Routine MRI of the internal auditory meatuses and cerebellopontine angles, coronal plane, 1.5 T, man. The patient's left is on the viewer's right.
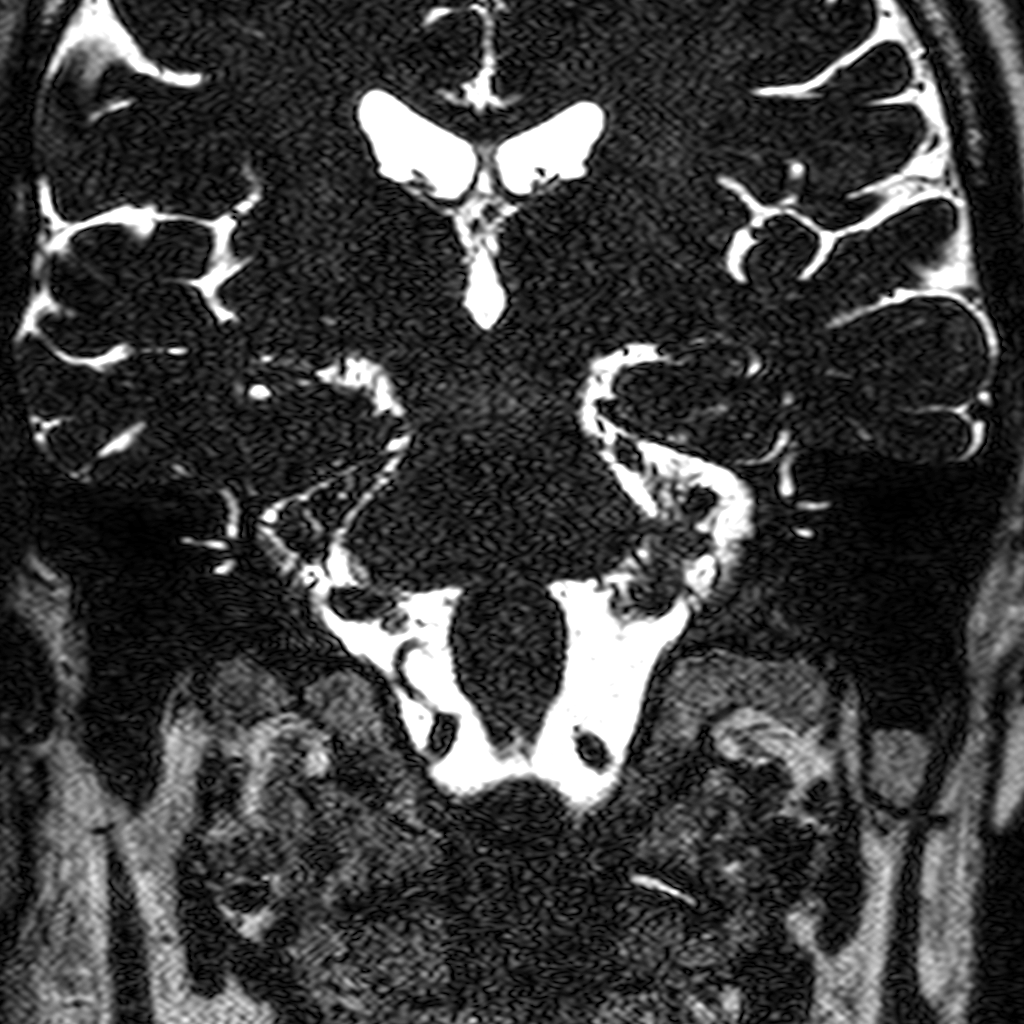
T2-weighted 3D DRIVE, slice 45 of 70 (counted from the front, 0.6 mm apart).
FINDINGS:
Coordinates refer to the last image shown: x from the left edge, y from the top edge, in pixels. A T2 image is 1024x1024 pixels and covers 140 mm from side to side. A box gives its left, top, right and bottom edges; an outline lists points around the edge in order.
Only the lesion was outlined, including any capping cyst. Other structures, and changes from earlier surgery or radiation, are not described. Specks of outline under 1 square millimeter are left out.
There is a left-sided vestibular schwannoma, outline [713,491], [687,490], [680,503], [663,507], [667,518], [647,525], [657,543], [640,547], [636,572], [623,584], [628,594], [676,599], [692,592], [687,571], [701,556], [717,551], [708,537], [695,533], [695,525], [716,505]. Longest in-plane diameter 18 mm, perpendicular width 11 mm. It is darker than the cerebrospinal fluid.
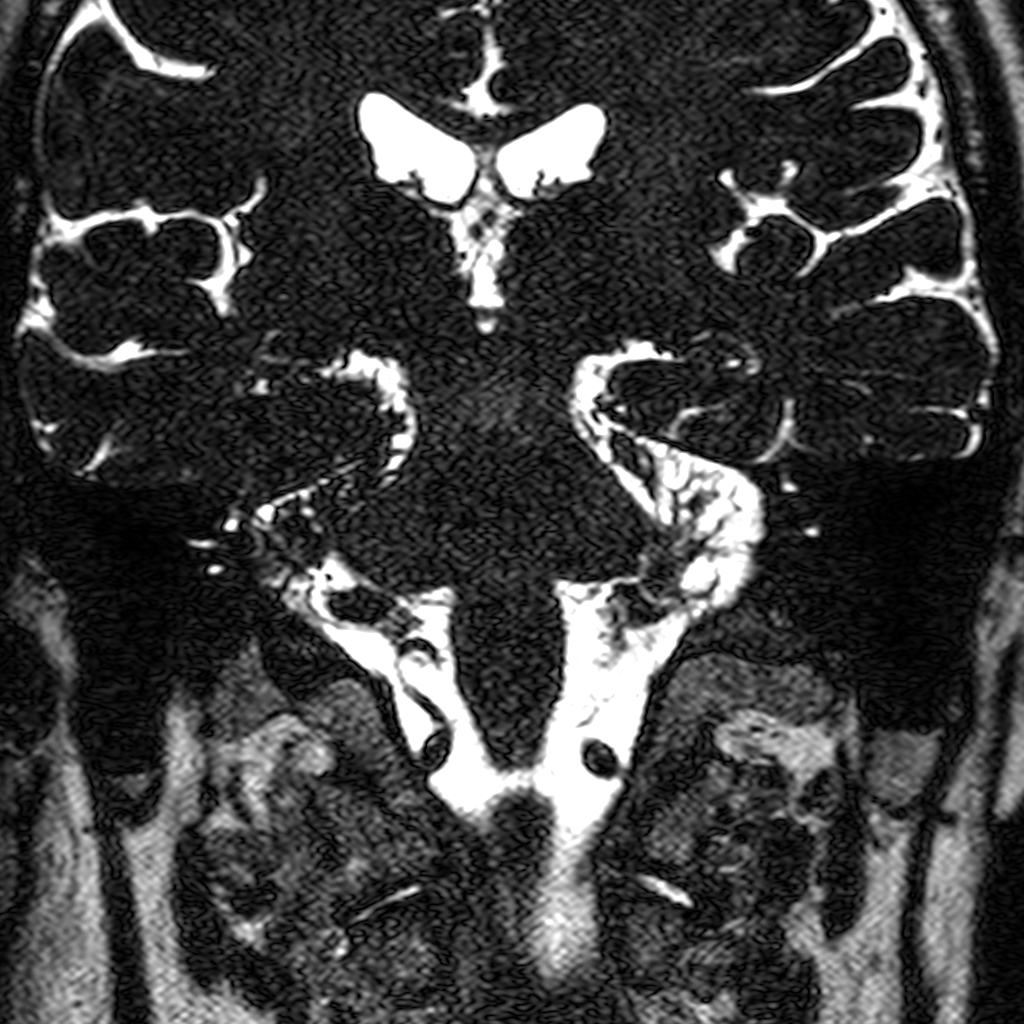
Slice 47 of 70, 1.2 mm further back.
Tumor: outline [712,497], [691,495], [679,504], [686,513], [681,525], [648,524], [655,543], [644,547], [644,557], [633,563], [631,581], [619,588], [650,597], [687,595], [686,572], [716,548], [708,539], [682,544], [677,536], [705,514]. Longest in-plane diameter 18 mm, perpendicular width 11 mm.
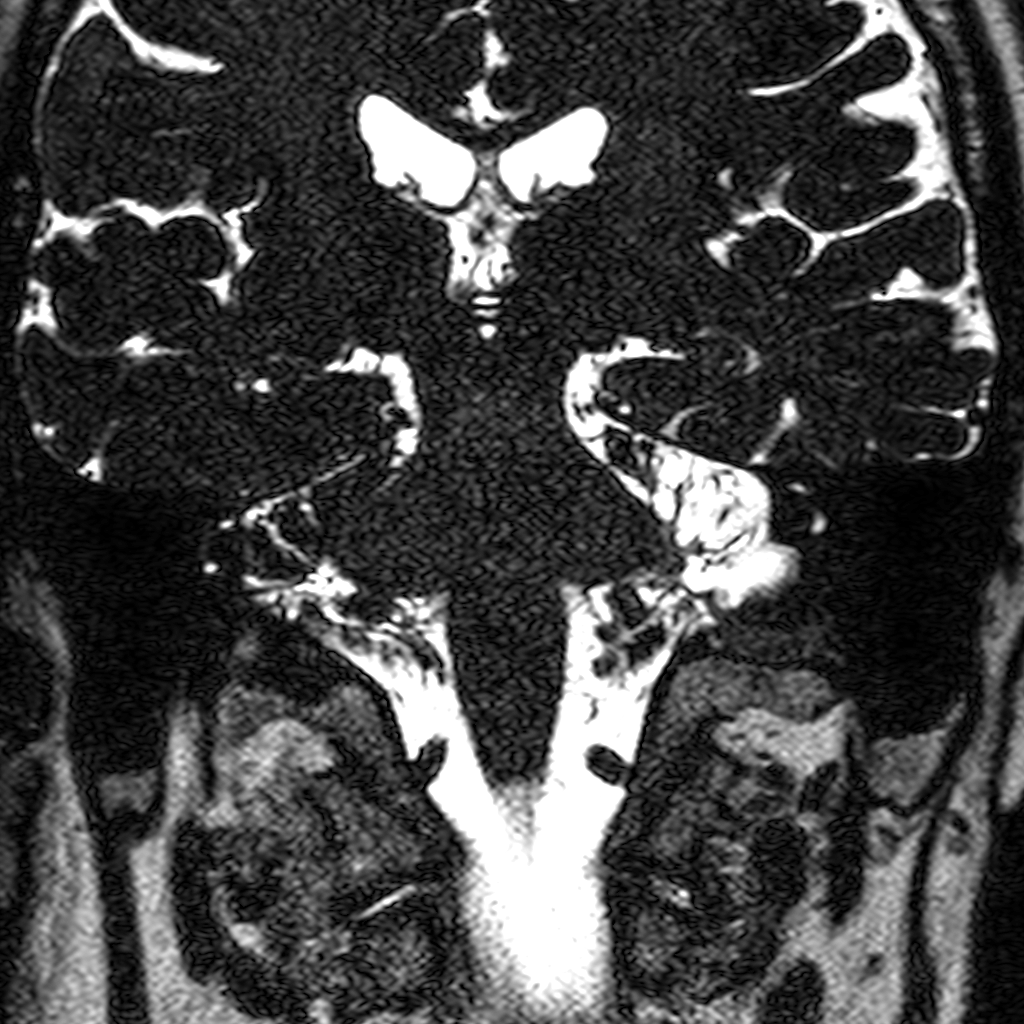
Slice 49 of 70, 1.2 mm further back.
Tumor: box {"left": 627, "top": 524, "right": 713, "bottom": 592}. Longest in-plane diameter 13 mm, perpendicular width 9.5 mm.
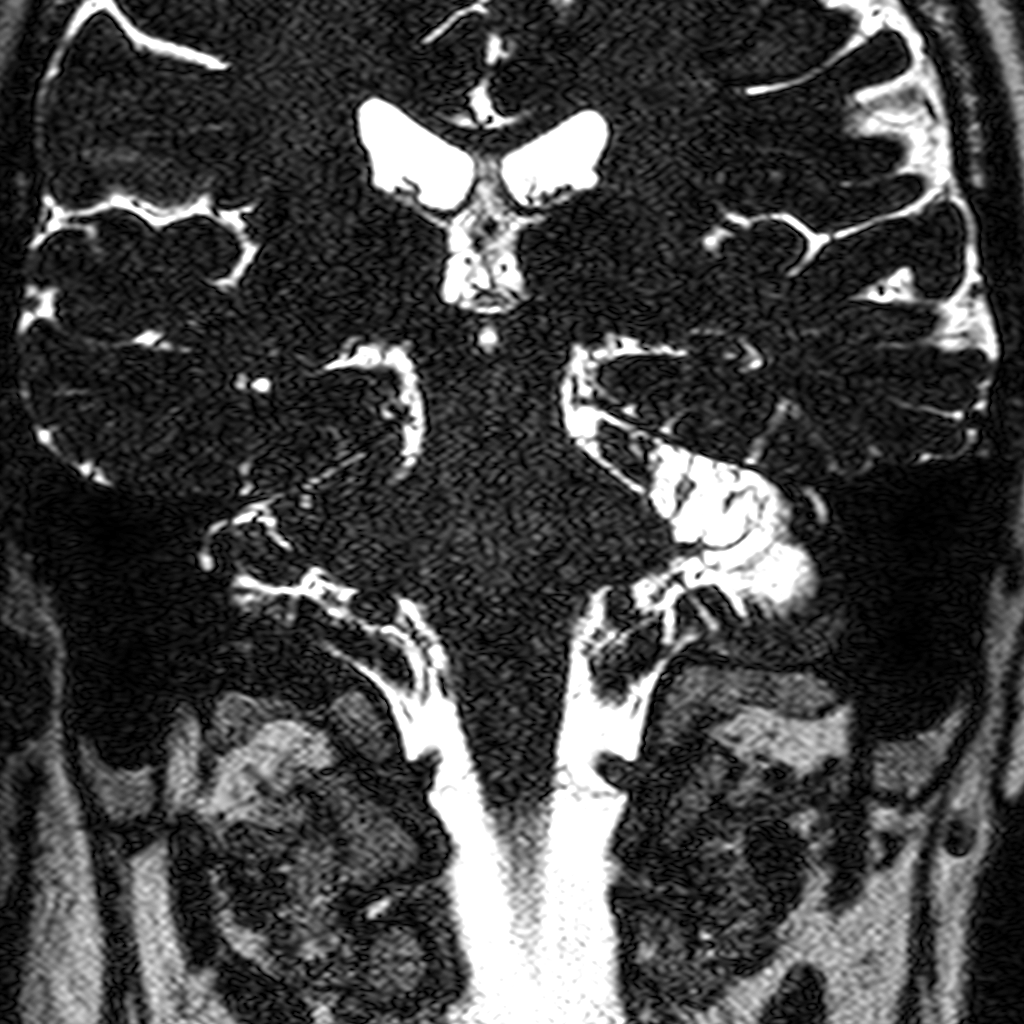
Slice 51 of 70, 1.2 mm further back.
Tumor: 2 parts, box {"left": 652, "top": 544, "right": 708, "bottom": 586}; box {"left": 660, "top": 525, "right": 667, "bottom": 535}.
Summary:
These levels pass through the middle part of a left vestibular schwannoma that spans 20 mm from front to back.